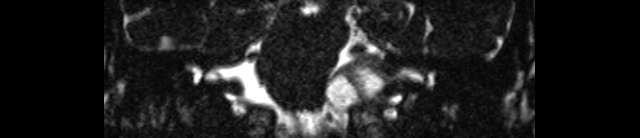
Coronal 1.5 T MRI through the temporal bones and posterior fossa of a male patient; standard radiological display. These are multiplanar reformats.
High-resolution T2-weighted (SPACE), slice 25 of 100 (counted from the front, 0.4 mm apart).
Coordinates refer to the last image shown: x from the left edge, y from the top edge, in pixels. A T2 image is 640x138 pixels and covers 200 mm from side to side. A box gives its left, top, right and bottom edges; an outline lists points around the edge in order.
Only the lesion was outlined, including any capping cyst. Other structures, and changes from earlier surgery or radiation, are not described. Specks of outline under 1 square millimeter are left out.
Left vestibular schwannoma: outline (401 67), (388 65), (379 54), (351 52), (352 61), (341 64), (326 80), (324 96), (335 111), (351 111), (353 106), (364 99), (375 98), (379 92), (384 92), (385 82), (399 78). On this slice it is 26 mm along its longest axis and 17 mm across.
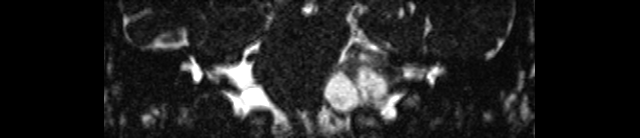
1.2 mm further back: slice 28/100.
Schwannoma, outline (402 67), (391 65), (387 57), (364 47), (347 52), (347 59), (329 71), (325 85), (321 88), (322 96), (326 99), (327 106), (333 108), (334 118), (344 120), (362 106), (383 104), (391 82), (403 75). On this slice it is 26 mm along its longest axis and 20 mm across.
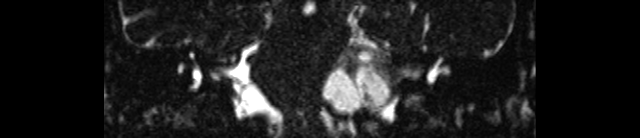
1.2 mm further back: slice 31/100.
Schwannoma, outline (402 67), (372 47), (347 49), (327 71), (319 88), (325 106), (331 108), (331 118), (357 119), (358 112), (370 109), (373 117), (382 116), (382 110), (391 103), (395 82), (404 75). On this slice it is 27 mm along its longest axis and 23 mm across.
These levels pass through the front part of a left vestibular schwannoma that spans 34 mm from front to back.